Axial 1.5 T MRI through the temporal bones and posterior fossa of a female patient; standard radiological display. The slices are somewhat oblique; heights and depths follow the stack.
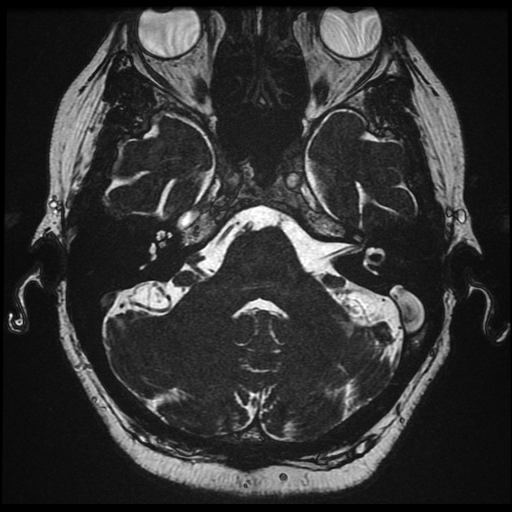
Slice 32 of 64, high-resolution T2-weighted (FIESTA) (0.5 mm spacing, numbered from below).
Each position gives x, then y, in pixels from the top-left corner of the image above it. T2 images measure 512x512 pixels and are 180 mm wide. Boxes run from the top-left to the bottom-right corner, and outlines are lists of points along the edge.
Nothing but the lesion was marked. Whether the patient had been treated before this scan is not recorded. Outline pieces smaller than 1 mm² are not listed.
Right vestibular schwannoma (acoustic neuroma): box (x1=186 y1=253 x2=199 y2=264). Longest in-plane diameter 5.2 mm, perpendicular width 4.2 mm. The tumor's outline begins on this slice and continues upward.
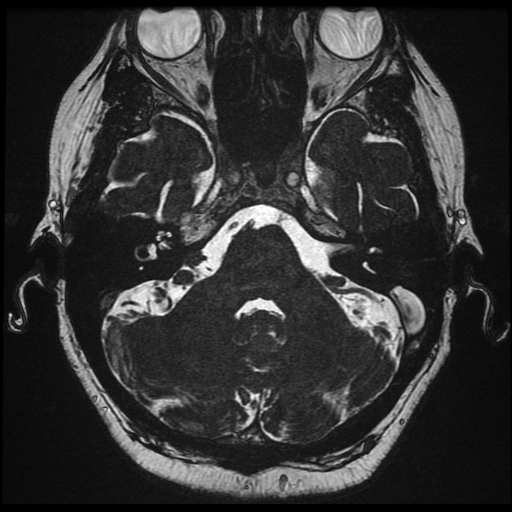
Slice 34 of 64.
The tumor on this image: box (x1=183 y1=250 x2=203 y2=268). Longest in-plane diameter 7.3 mm, perpendicular width 6.1 mm. Compared with the bright fluid it appears gray.
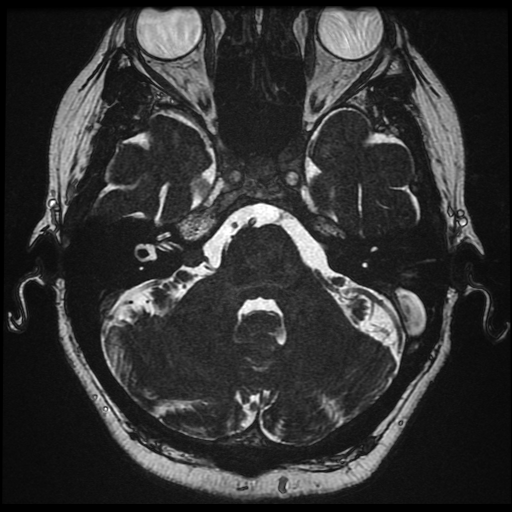
Slice 36 of 64.
The tumor on this image: box (x1=183 y1=247 x2=204 y2=266). Longest in-plane diameter 8.4 mm, perpendicular width 8.2 mm. Its signal is lower than that of CSF on this sequence.
These levels pass through the lower part of the tumor, which is 5 mm tall in all.